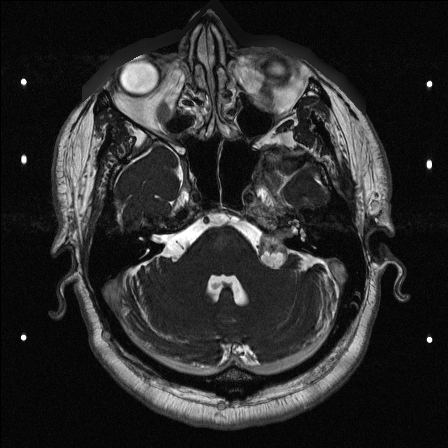
Axial MRI of the head at 1.5 T in a 56-year-old man, acquired for Gamma Knife radiosurgery planning. The patient's right is on the left of the image.
High-resolution T2-weighted (CISS), slice 35 of 80 (counted upward, 1.5 mm apart).
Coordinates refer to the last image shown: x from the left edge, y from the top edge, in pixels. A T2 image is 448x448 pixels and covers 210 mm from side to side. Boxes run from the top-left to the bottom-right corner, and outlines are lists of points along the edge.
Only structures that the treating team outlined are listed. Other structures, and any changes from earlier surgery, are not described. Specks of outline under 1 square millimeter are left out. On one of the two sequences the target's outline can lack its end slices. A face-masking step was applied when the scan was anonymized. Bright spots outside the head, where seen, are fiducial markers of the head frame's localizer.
On the patient's left side there is a vestibular schwannoma: outline [289, 231], [287, 237], [282, 240], [284, 246], [287, 248], [285, 262], [275, 268], [267, 268], [262, 263], [260, 255], [260, 242], [262, 235], [277, 232], [284, 229]. It measures 20 x 15 mm on this slice (longest diameter and the width at right angles to it).
Left cochlea: 3 parts, box left=293, top=219, right=299, bottom=222; box left=296, top=223, right=299, bottom=227; box left=288, top=221, right=291, bottom=224.
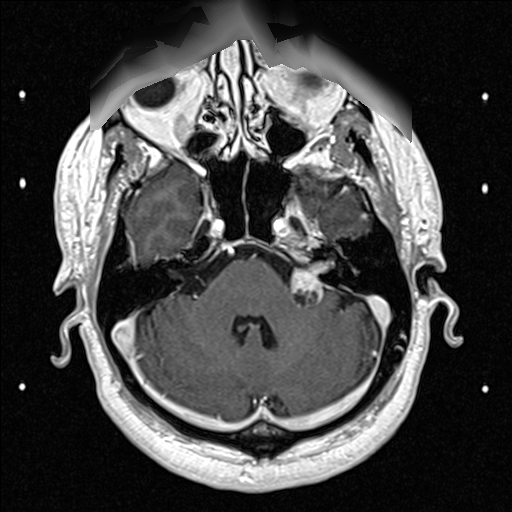
The matching post-gadolinium T1-weighted slice (33 of 120).
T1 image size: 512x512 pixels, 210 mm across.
The tumor on this image: outline [325, 265], [323, 272], [317, 275], [319, 282], [322, 285], [321, 300], [308, 307], [301, 307], [294, 301], [292, 293], [292, 277], [295, 270], [312, 266], [320, 263]. It measures 20 x 15 mm on this slice (longest diameter and the width at right angles to it). Enhancement is heterogeneous, with some poorly enhancing parts.
Left cochlea: 2 parts, box left=330, top=252, right=336, bottom=255; box left=333, top=255, right=337, bottom=260.
This level passes through the lower part of the tumor, which is 18 mm tall in all.
At their closest over all slices, the outlines of the tumor and the cochlea are 1.7 mm apart.